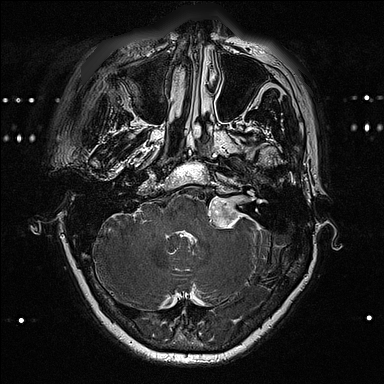
56-year-old woman. Axial 1.5 T MRI through the skull base and posterior fossa, done to plan Gamma Knife treatment; right side of the patient on the left.
T2-weighted 3D turbo spin-echo, slice 20 of 40 (counted upward, 1.5 mm apart).
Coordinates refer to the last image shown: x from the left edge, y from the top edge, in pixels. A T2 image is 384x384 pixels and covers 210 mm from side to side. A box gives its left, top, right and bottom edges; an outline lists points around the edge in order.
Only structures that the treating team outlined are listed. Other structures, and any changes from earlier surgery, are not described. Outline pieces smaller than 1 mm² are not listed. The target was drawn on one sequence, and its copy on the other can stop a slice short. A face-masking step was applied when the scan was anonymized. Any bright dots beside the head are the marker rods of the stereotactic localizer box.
There is a left-sided vestibular schwannoma (acoustic neuroma), outline [252, 199], [251, 201], [236, 205], [238, 215], [227, 227], [218, 228], [210, 223], [210, 207], [215, 198], [234, 195], [247, 197]. Longest in-plane diameter 26 mm, perpendicular width 17 mm.
Cochlea on the left, box left=246, top=189, right=255, bottom=196.
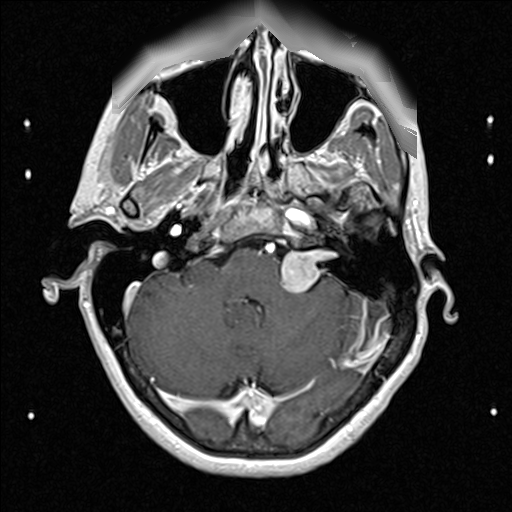
The matching post-gadolinium T1-weighted slice (33 of 120).
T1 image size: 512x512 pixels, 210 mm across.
Tumor: outline [282, 286], [282, 265], [289, 253], [293, 251], [299, 252], [314, 250], [331, 251], [338, 255], [336, 257], [316, 262], [320, 275], [304, 291], [292, 293]. Longest in-plane diameter 26 mm, perpendicular width 17 mm. Enhancement is strong and mostly uniform.
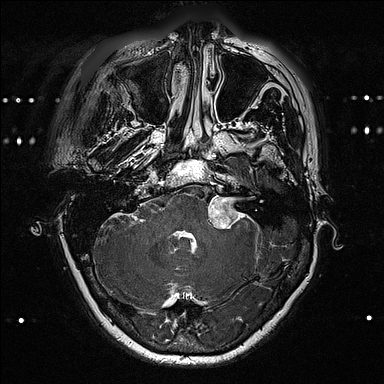
Slice 21 of 40, T2-weighted 3D turbo spin-echo.
Tumor: outline [246, 198], [234, 202], [234, 208], [238, 215], [229, 227], [225, 229], [219, 229], [211, 224], [209, 217], [210, 205], [215, 198], [218, 196]. Longest in-plane diameter 24 mm, perpendicular width 17 mm.
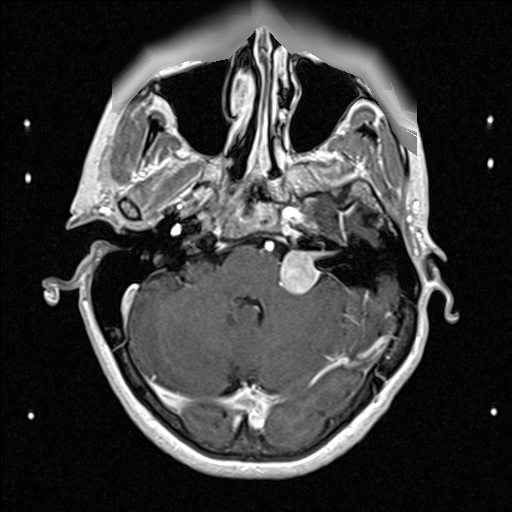
The matching post-gadolinium T1-weighted slice (34 of 120).
Tumor: outline [330, 253], [314, 258], [314, 267], [320, 276], [307, 292], [302, 294], [294, 294], [284, 288], [280, 279], [282, 263], [289, 253], [292, 250]. Longest in-plane diameter 24 mm, perpendicular width 17 mm.
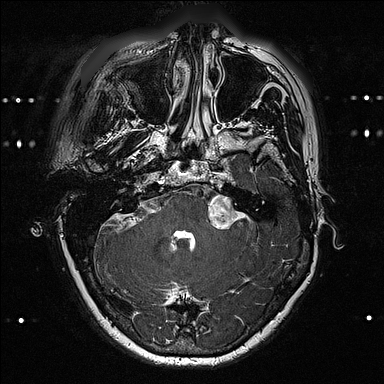
Slice 22 of 40, T2-weighted 3D turbo spin-echo.
Tumor: outline [221, 195], [215, 199], [209, 207], [208, 217], [210, 222], [215, 227], [226, 229], [231, 226], [234, 221], [237, 211], [233, 207], [231, 201], [232, 199], [227, 196]. Longest in-plane diameter 19 mm, perpendicular width 16 mm.
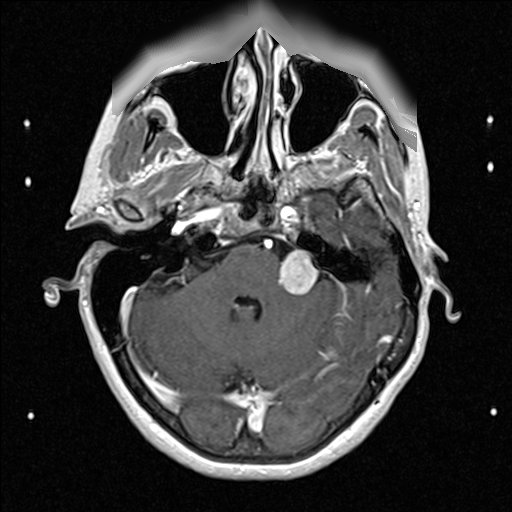
The matching post-gadolinium T1-weighted slice (35 of 120).
Tumor: outline [296, 250], [305, 250], [309, 252], [313, 265], [318, 271], [314, 284], [307, 293], [303, 294], [289, 292], [282, 285], [280, 279], [281, 266], [288, 255]. Longest in-plane diameter 19 mm, perpendicular width 16 mm.
Largest axial size 26 x 17 mm, craniocaudal extent 16 mm, volume 2.6 cm³ (from the T1 outlines on all slices).
At its closest, the tumor reaches to within a millimeter of the cochlea.